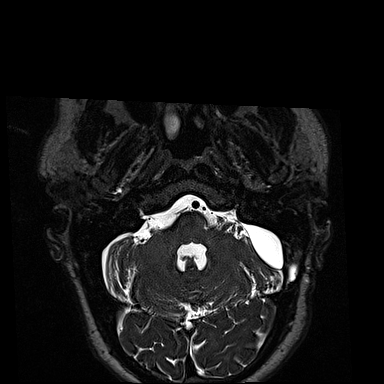
Axial 3 T MRI through the temporal bones and posterior fossa of a male patient; standard radiological display.
Heavily T2-weighted, slice 8 of 56 (counted upward, 0.6 mm apart).
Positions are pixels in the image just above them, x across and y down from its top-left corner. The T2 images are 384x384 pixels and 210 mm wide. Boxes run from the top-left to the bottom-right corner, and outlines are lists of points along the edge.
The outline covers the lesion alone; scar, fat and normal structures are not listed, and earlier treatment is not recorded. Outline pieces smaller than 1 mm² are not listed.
Left acoustic neuroma (vestibular schwannoma): box [218, 217, 223, 223]. It measures 3.8 x 3 mm on this slice (longest diameter and the width at right angles to it). This is the lowest slice with a tumor outline.
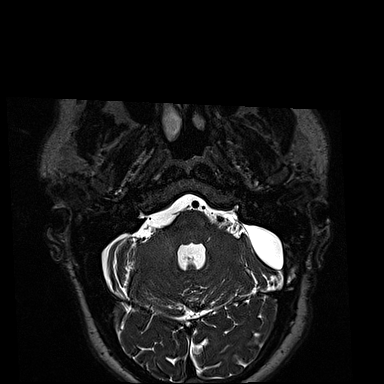
1.1 mm higher: slice 10/56.
Schwannoma, box [217, 215, 224, 222]. It measures 4.9 x 3.5 mm on this slice (longest diameter and the width at right angles to it).
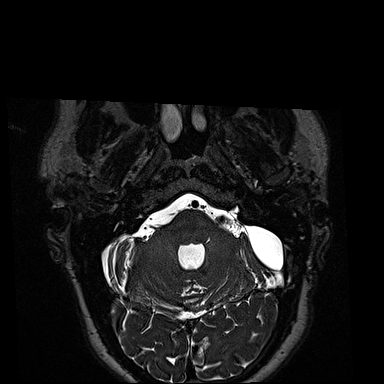
1.1 mm higher: slice 12/56.
Schwannoma, box [218, 215, 226, 224]. It measures 5.1 x 4.3 mm on this slice (longest diameter and the width at right angles to it).
These levels pass through the lower part of the tumor, which is 14 mm tall in all.